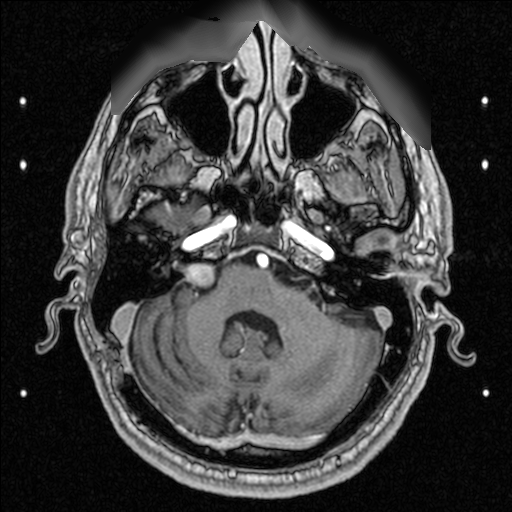
Axial MRI of the head at 1.5 T in a 56-year-old male patient, acquired for Gamma Knife radiosurgery planning. The patient's right is on the left of the image.
Contrast-enhanced T1-weighted image, slice 31/120 from the bottom; slice spacing 1.5 mm.
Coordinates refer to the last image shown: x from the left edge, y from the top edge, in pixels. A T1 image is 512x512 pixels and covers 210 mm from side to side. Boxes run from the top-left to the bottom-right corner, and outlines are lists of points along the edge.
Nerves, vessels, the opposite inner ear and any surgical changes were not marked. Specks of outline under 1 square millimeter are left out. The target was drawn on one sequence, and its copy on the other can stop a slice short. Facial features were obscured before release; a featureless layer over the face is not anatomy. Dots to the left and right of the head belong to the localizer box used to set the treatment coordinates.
Vestibular schwannoma on the right, outline (215 280), (213 283), (210 287), (206 288), (200 287), (189 282), (186 278), (184 272), (182 271), (182 270), (192 264), (211 265), (215 269). Longest in-plane diameter 14 mm, perpendicular width 9.8 mm. The lesion enhances fairly homogeneously.
Right cochlea: box {"x1": 163, "y1": 264, "x2": 169, "y2": 273}.
This level passes through the lower part of the tumor, which is 14 mm tall in all.
The shortest distance from the tumor to the cochlea, over all slices, is 4.9 mm.